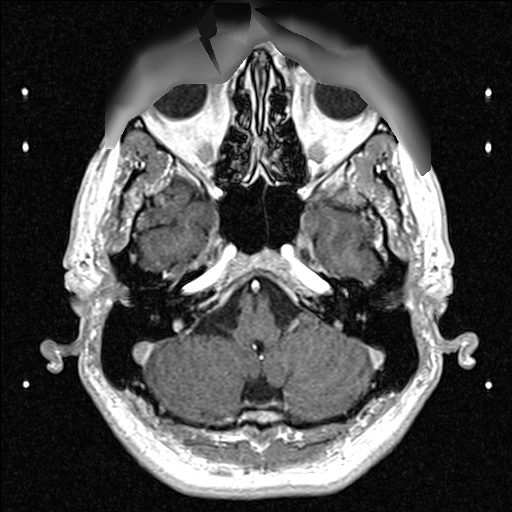
Stereotactic planning MRI (1.5 T), axial, 65-year-old man. Standard radiological display.
Contrast-enhanced T1-weighted, slice 29 of 120 (counted upward, 1.5 mm apart).
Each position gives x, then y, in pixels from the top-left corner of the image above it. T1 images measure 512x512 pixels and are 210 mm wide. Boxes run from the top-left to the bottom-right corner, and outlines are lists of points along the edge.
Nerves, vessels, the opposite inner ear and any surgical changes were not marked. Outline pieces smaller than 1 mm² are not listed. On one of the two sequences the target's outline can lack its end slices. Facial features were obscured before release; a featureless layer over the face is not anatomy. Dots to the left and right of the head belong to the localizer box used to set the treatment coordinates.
The tumor's outline lies higher up; there is none on this slice.
The right cochlea: box [169, 298, 184, 306].
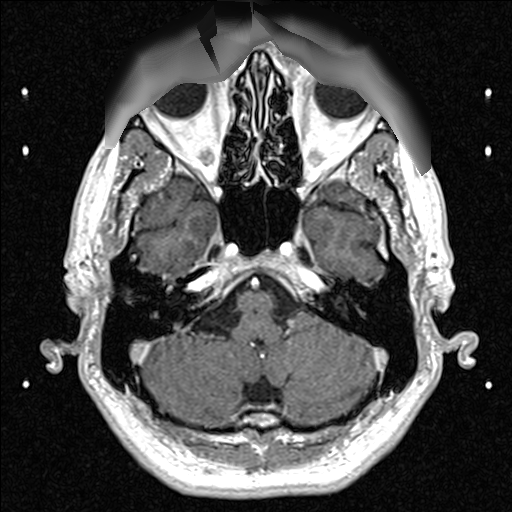
Slice 30 of 120, contrast-enhanced T1-weighted.
The right cochlea: box [175, 296, 186, 303].
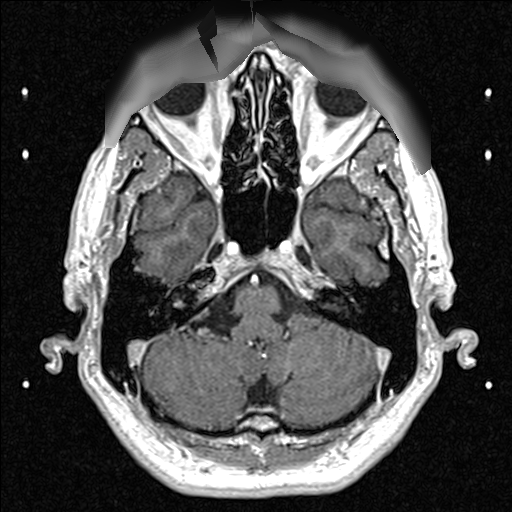
Slice 31 of 120, contrast-enhanced T1-weighted.
On the patient's right side there is a vestibular schwannoma (acoustic neuroma): 2 parts, box [196, 310, 209, 322]; box [177, 303, 184, 308]. The tumor's outline begins on this slice and continues upward.
The right cochlea: 2 parts, box [172, 293, 181, 301]; box [182, 294, 186, 299].
These levels pass through the lower part of a right vestibular schwannoma (acoustic neuroma) that spans 18 mm from bottom to top.
The shortest distance from the tumor to the cochlea, over all slices, is 1 mm.